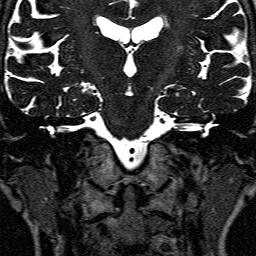
Routine MRI of the internal auditory meatuses and cerebellopontine angles, coronal plane, 1 T, woman. The patient's left is on the viewer's right.
Slice 15 of 35, thin-slice T2-weighted (0.7 mm spacing, numbered from anterior to posterior).
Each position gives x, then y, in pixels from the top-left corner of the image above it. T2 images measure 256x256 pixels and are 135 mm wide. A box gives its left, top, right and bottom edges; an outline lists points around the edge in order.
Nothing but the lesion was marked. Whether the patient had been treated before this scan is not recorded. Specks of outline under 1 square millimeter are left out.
Vestibular schwannoma (acoustic neuroma) on the left, box [174, 126, 184, 130]. It measures 5.3 x 2.3 mm on this slice (longest diameter and the width at right angles to it). This is the most anterior slice with a tumor outline.
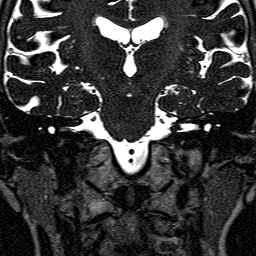
Slice 17 of 35.
Tumor: box [170, 121, 181, 131]. It measures 6.3 x 5.2 mm on this slice (longest diameter and the width at right angles to it).
These levels pass through the front part of the tumor, which measures 9.1 mm from front to back in all.